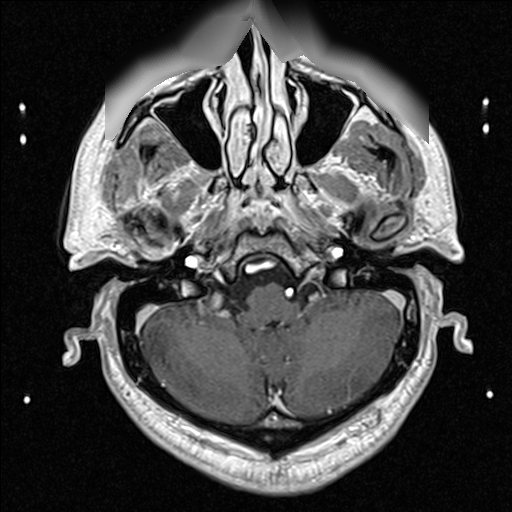
51-year-old male patient. Axial 1.5 T MRI through the skull base and posterior fossa, done to plan Gamma Knife treatment; right side of the patient on the left.
T1-weighted with contrast, slice 30 of 120 (counted upward, 1.5 mm apart).
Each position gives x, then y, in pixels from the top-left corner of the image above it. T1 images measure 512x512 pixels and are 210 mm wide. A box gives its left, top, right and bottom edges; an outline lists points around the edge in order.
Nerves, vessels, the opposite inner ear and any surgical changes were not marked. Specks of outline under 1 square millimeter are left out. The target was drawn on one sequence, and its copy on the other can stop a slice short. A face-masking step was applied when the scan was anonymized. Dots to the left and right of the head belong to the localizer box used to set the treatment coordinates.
On the patient's right side there is a vestibular schwannoma: box {"left": 212, "top": 294, "right": 222, "bottom": 306}. It measures 5.4 x 3.8 mm on this slice (longest diameter and the width at right angles to it). It enhances and is brighter than brain. The tumor's outline begins on this slice and continues upward.
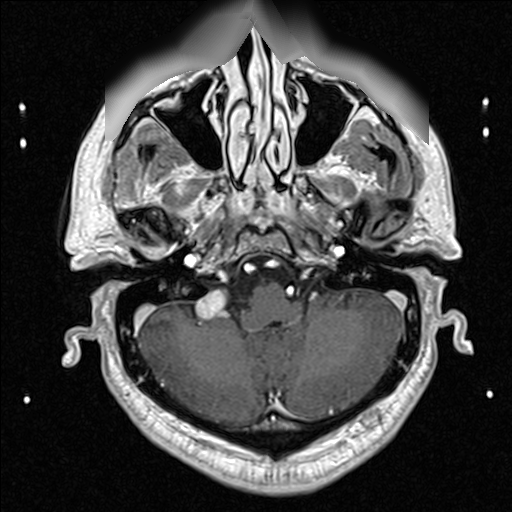
Slice 31 of 120, T1-weighted with contrast.
Tumor: box {"left": 196, "top": 290, "right": 225, "bottom": 319}. It measures 13 x 9.4 mm on this slice (longest diameter and the width at right angles to it). Enhancement is strong and mostly uniform.
These levels pass through the lower part of a right vestibular schwannoma that spans 24 mm from bottom to top.